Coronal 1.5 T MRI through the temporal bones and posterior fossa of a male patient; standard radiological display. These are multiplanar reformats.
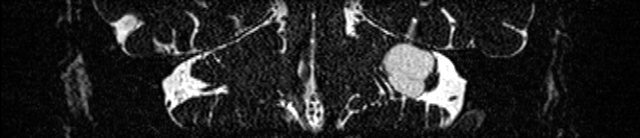
Slice 74 of 100, thin-slice T2-weighted (0.4 mm spacing, numbered from anterior to posterior).
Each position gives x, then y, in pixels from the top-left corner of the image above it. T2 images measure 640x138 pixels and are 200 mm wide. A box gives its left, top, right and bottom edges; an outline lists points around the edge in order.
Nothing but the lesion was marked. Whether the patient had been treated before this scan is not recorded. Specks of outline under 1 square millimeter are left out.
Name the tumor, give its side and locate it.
Vestibular schwannoma (acoustic neuroma) on the left, box {"left": 378, "top": 43, "right": 435, "bottom": 98}. On this slice it is 19 mm along its longest axis and 18 mm across.
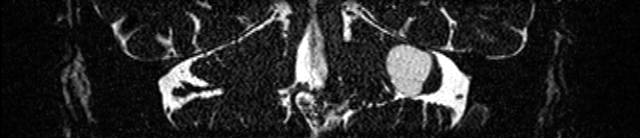
Slice 77 of 100, 1.2 mm further back.
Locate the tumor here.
Schwannoma, box {"left": 381, "top": 44, "right": 435, "bottom": 97}. On this slice it is 18 mm along its longest axis and 16 mm across.
These levels pass through the back part of a left vestibular schwannoma (acoustic neuroma) that spans 29 mm from front to back.